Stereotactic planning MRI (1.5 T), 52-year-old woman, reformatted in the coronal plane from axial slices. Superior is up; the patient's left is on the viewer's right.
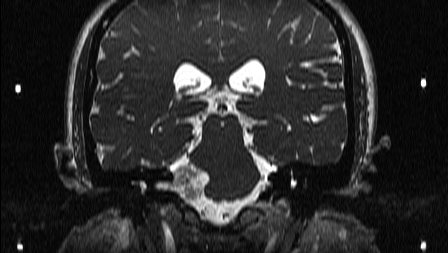
CISS, coronal plane 1 of 3, front to back.
FINDINGS:
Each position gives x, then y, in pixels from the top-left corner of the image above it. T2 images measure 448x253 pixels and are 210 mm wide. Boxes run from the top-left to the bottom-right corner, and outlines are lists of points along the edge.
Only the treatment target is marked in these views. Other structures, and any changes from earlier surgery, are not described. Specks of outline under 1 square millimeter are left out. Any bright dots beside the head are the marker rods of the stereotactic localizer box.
Right acoustic neuroma (vestibular schwannoma): box {"left": 169, "top": 163, "right": 210, "bottom": 200}. It measures 19 mm from side to side and 17 mm from top to bottom in this plane.
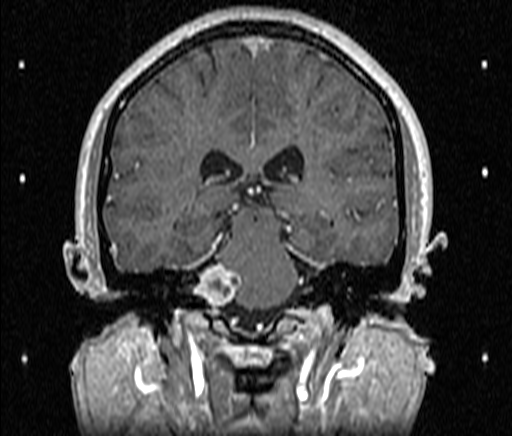
The same plane, contrast-enhanced T1-weighted.
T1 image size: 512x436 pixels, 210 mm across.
Schwannoma, box {"left": 194, "top": 263, "right": 242, "bottom": 306}. It measures 20 mm from side to side and 18 mm from top to bottom in this plane. The enhancement is patchy, and part of the lesion stays darker.
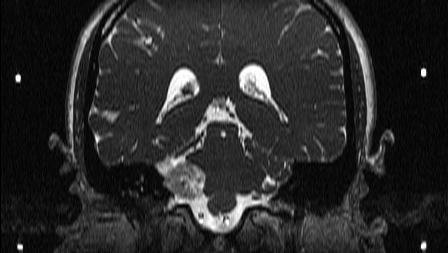
CISS, coronal plane 2 of 3, front to back.
Schwannoma, box {"left": 164, "top": 162, "right": 206, "bottom": 201}. It measures 20 mm from side to side and 18 mm from top to bottom in this plane. It is darker than the cerebrospinal fluid.
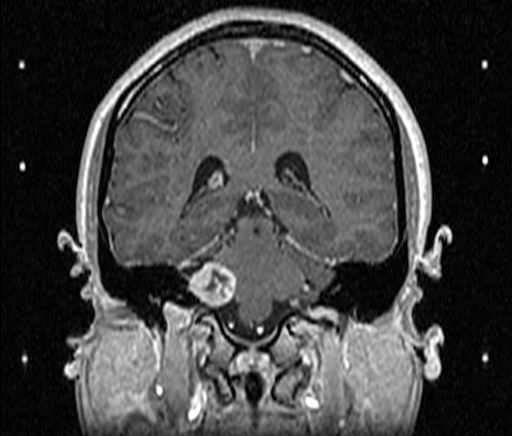
The same plane, contrast-enhanced T1-weighted.
Schwannoma, box {"left": 189, "top": 262, "right": 237, "bottom": 307}. It measures 20 mm from side to side and 18 mm from top to bottom in this plane.
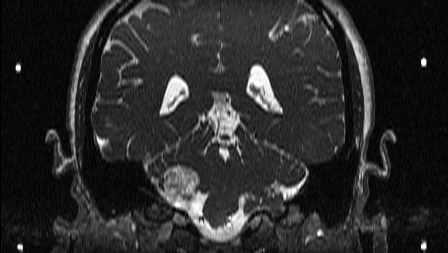
CISS, coronal plane 3 of 3, front to back.
Schwannoma, box {"left": 164, "top": 167, "right": 199, "bottom": 197}. It measures 16 mm from side to side and 14 mm from top to bottom in this plane.
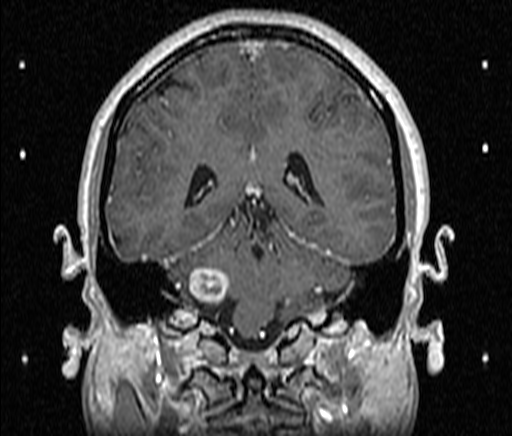
The same plane, contrast-enhanced T1-weighted.
Schwannoma, box {"left": 189, "top": 268, "right": 229, "bottom": 302}. It measures 16 mm from side to side and 14 mm from top to bottom in this plane. Enhancement is heterogeneous, with some poorly enhancing parts.
IMPRESSION:
From the outlines on all axial T1 slices, the tumor spans 22 mm from side to side, 21 mm from front to back and 20 mm from bottom to top; its volume is 3.6 cm³.